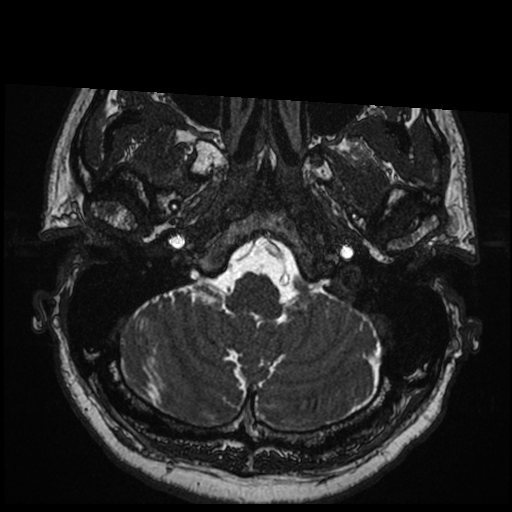
Axial 1.5 T MRI through the temporal bones and posterior fossa of a male patient; standard radiological display.
Slice 36 of 116, heavily T2-weighted 3D FIESTA (0.5 mm spacing, numbered from below).
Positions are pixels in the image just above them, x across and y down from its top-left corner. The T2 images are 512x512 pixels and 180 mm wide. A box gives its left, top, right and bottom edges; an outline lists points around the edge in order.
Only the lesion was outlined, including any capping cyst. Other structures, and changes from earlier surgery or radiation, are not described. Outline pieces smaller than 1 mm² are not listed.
On the patient's left side there is a vestibular schwannoma (acoustic neuroma): box (x1=294 y1=281 x2=308 y2=299). On this slice it is 7.5 mm along its longest axis and 4.3 mm across. This slice clips the lower edge of the tumor.
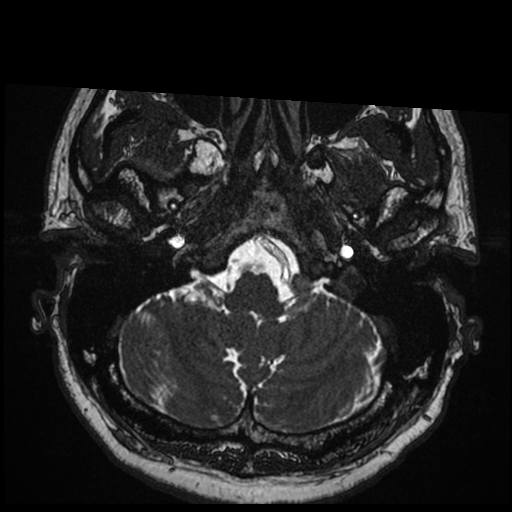
Slice 38 of 116, 1 mm higher.
Schwannoma, box (x1=292 y1=274 x2=311 y2=300). On this slice it is 9.9 mm along its longest axis and 6.9 mm across. Its signal is lower than that of CSF on this sequence.
These levels pass through the lower part of a left vestibular schwannoma (acoustic neuroma) that spans 18 mm from bottom to top.